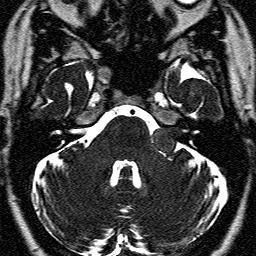
Routine MRI of the internal auditory meatuses and cerebellopontine angles, axial plane, 1 T, female patient. The patient's left is on the viewer's right.
T2-weighted image, slice 16/30 from the bottom; slice spacing 0.8 mm.
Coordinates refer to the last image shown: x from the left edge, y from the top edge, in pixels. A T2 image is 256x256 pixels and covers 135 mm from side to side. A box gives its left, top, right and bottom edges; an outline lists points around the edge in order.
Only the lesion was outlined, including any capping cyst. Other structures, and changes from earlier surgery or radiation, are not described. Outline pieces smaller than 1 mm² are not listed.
Vestibular schwannoma (acoustic neuroma) on the left, outline (179, 126), (159, 127), (154, 130), (153, 132), (154, 145), (157, 150), (160, 150), (166, 155), (170, 155), (174, 152), (175, 146), (176, 146), (176, 140), (182, 136), (182, 132), (180, 131). On this slice it is 17 mm along its longest axis and 16 mm across. It is darker than the cerebrospinal fluid.
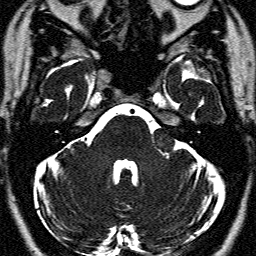
Slice 18 of 30, 1.5 mm higher.
Schwannoma, outline (157, 128), (155, 130), (155, 136), (154, 136), (155, 146), (162, 153), (171, 153), (174, 148), (174, 139), (171, 138), (171, 135), (170, 135), (169, 131). On this slice it is 15 mm along its longest axis and 10 mm across.
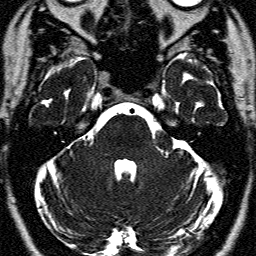
Slice 20 of 30, 1.5 mm higher.
Schwannoma, outline (156, 130), (156, 134), (155, 134), (155, 138), (154, 138), (154, 144), (157, 147), (159, 147), (161, 150), (171, 152), (172, 151), (171, 137), (167, 134), (167, 132), (165, 132), (162, 129). On this slice it is 14 mm along its longest axis and 9.4 mm across.
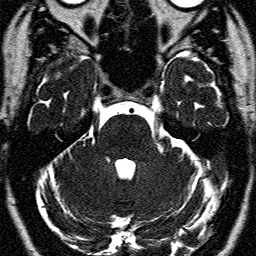
Slice 22 of 30, 1.5 mm higher.
Schwannoma, box [161, 137, 169, 147]. On this slice it is 5.9 mm along its longest axis and 5.1 mm across.
These levels pass through the upper part of a left vestibular schwannoma (acoustic neuroma) that spans 14 mm from bottom to top.